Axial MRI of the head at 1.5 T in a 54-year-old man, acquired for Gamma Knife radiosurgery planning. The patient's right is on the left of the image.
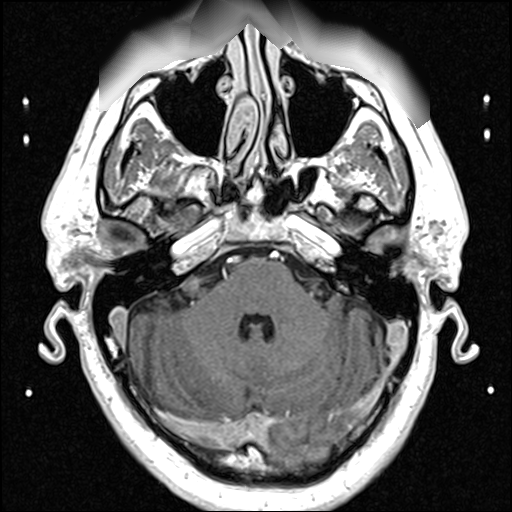
Contrast-enhanced T1-weighted 3D gradient-echo image, slice 34/120 from the bottom; slice spacing 1.5 mm.
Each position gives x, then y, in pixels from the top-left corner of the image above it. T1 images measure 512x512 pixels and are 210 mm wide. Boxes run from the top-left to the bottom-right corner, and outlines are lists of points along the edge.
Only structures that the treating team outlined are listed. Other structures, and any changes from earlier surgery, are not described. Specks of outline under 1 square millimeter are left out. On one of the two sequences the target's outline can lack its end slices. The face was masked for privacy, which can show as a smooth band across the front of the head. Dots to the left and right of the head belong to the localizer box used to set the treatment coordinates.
There is a right-sided acoustic neuroma (vestibular schwannoma), outline (197,277), (199,281), (197,288), (192,292), (184,291), (182,287), (189,278), (192,276). It measures 7.8 x 5.1 mm on this slice (longest diameter and the width at right angles to it). This is the lowest slice with a tumor outline.
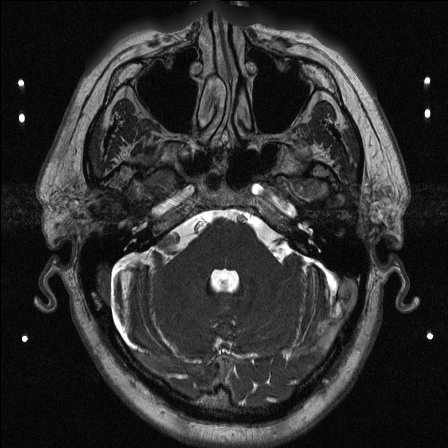
Heavily T2-weighted 3D CISS image, slice 16/80 from the bottom; slice spacing 1.5 mm.
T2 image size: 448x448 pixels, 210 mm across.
Tumor: outline (178,240), (175,247), (170,251), (160,249), (158,245), (160,240), (164,236), (168,234), (174,234). It measures 9.8 x 7.7 mm on this slice (longest diameter and the width at right angles to it). Its signal is lower than that of CSF on this sequence.
Right cochlea: box (x1=138 y1=221 x2=148 y2=230).
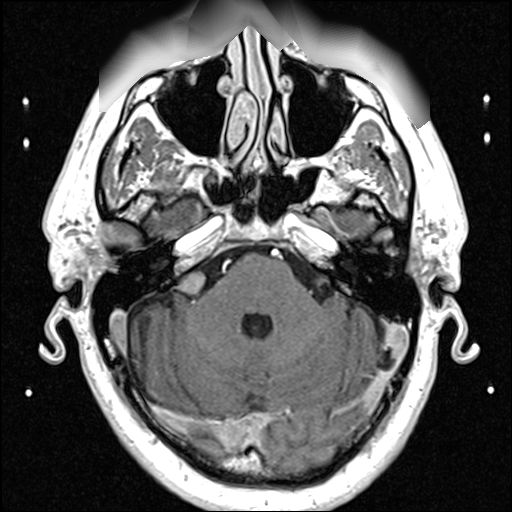
The matching contrast-enhanced T1-weighted 3D gradient-echo slice (35 of 120).
Tumor: outline (204,279), (201,289), (196,294), (182,291), (179,286), (182,279), (187,275), (192,273), (199,273), (202,275). It measures 11 x 8.7 mm on this slice (longest diameter and the width at right angles to it). The lesion enhances fairly homogeneously.
Right cochlea: 2 parts, box (x1=157 y1=260 x2=164 y2=268); box (x1=164 y1=259 x2=169 y2=267).
These levels pass through the lower part of a right acoustic neuroma (vestibular schwannoma) that spans 10 mm from bottom to top.
Over all slices, the tumor's outline comes within 1 mm of the cochlea's.